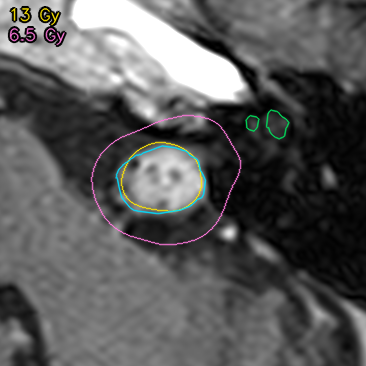
Radiosurgery plan review: outlines and dose lines on magnified axial MRI, field 50 mm wide, radiological orientation. 65-year-old man.
T1-weighted with contrast, lower part of the target.
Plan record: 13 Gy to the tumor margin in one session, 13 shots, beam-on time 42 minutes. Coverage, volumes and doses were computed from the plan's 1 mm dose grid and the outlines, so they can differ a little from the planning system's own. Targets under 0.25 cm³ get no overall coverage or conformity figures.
The cyan line is the outline of the target, a left vestibular schwannoma. The yellow line is the prescription isodose, 13 Gy, and the pink line is half of it, 6.5 Gy. The green line outlines the left cochlea. On this slice about 91% of the target is inside the prescription isodose. The cochlea lies outside the 6.5 Gy line on this slice.
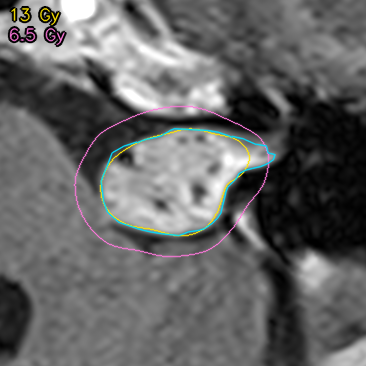
T1-weighted with contrast, largest cross-section of the target.
On this slice about 93% of the target is inside the prescription isodose.
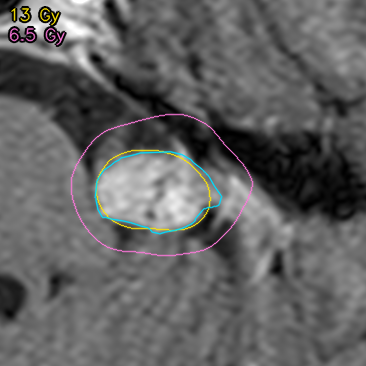
T1-weighted with contrast, upper part of the target.
On this slice about 93% of the target is inside the prescription isodose.
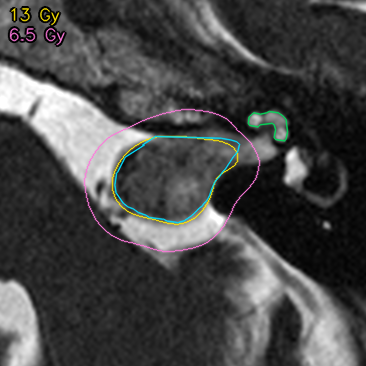
CISS, level of the cochlea.
Here practically all of the target lies within the prescription isodose. The cochlea lies outside the 6.5 Gy line on this slice.
Target 2.1 cm³; prescription isodose volume 2.1 cm³; coverage ~95%; selectivity ~0.94; Paddick conformity index ~0.89; gradient index ~2.6; maximum dose ~29 Gy (prescription at the 45% isodose).
Over all its slices, the cochlea receives a mean dose of about 2.7 Gy and a maximum of about 4.1 Gy.